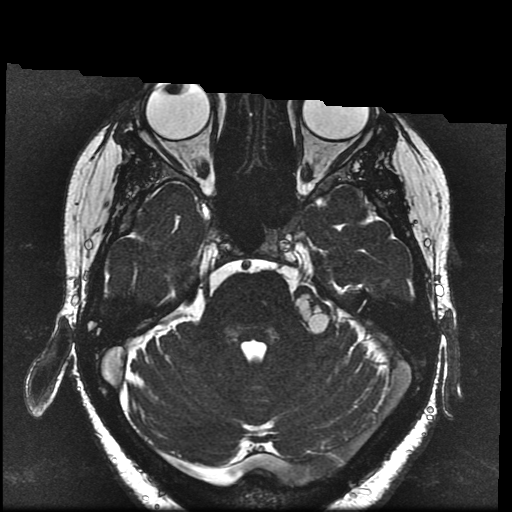
Axial 1.5 T MRI through the temporal bones and posterior fossa of a woman; standard radiological display.
FIESTA, slice 41 of 64 (counted upward, 0.5 mm apart).
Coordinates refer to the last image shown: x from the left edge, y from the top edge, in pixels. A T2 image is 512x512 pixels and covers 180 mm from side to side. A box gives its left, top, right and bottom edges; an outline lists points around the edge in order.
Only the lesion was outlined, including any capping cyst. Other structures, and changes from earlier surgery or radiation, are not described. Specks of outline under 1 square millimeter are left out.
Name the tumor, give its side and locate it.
Acoustic neuroma (vestibular schwannoma) on the left, outline [299,285], [293,292], [294,312], [309,332], [322,336], [334,325], [331,309], [327,303], [323,303], [314,294], [313,289], [310,286]. It measures 20 x 12 mm on this slice (longest diameter and the width at right angles to it).
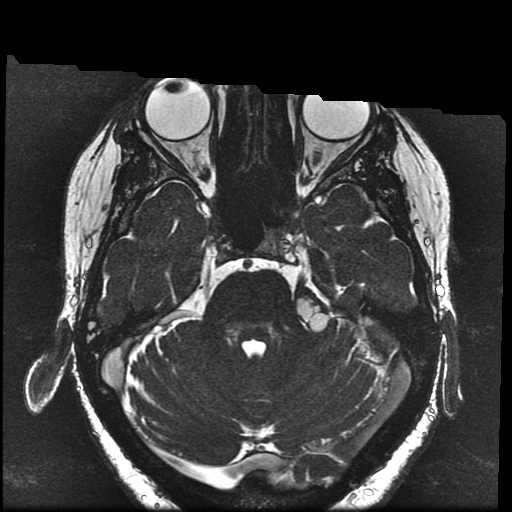
1 mm higher: slice 43/64.
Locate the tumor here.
Tumor: outline [296,286], [294,288], [294,311], [296,312], [296,315], [311,332], [324,332], [326,330], [327,321], [329,320], [328,307], [316,297], [314,292], [311,292], [308,289], [308,287]. It measures 19 x 11 mm on this slice (longest diameter and the width at right angles to it).
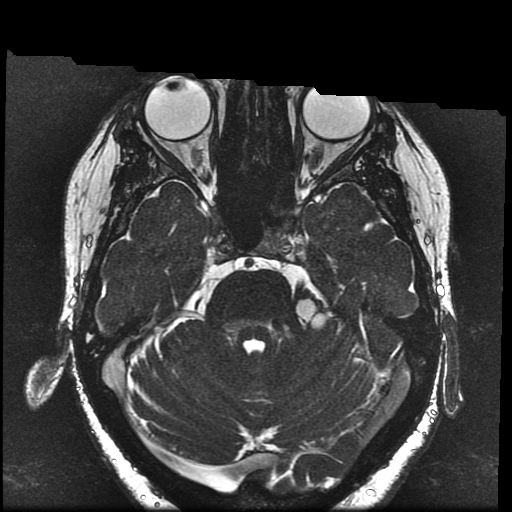
1 mm higher: slice 45/64.
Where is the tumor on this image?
Tumor: outline [302,289], [301,294], [297,299], [297,305], [294,308], [294,314], [304,323], [309,331], [323,332], [329,323], [329,316], [326,312], [326,308], [311,291]. It measures 17 x 11 mm on this slice (longest diameter and the width at right angles to it).
These levels pass through the upper part of a left acoustic neuroma (vestibular schwannoma) that spans 23 mm from bottom to top.